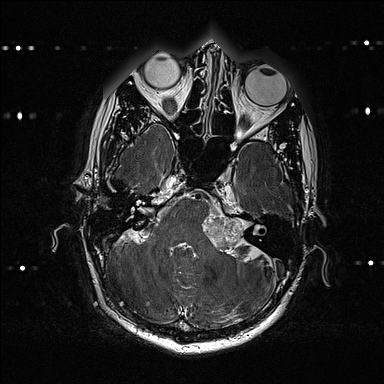
55-year-old female patient. Axial 1.5 T MRI through the skull base and posterior fossa, done to plan Gamma Knife treatment; right side of the patient on the left.
High-resolution T2-weighted, slice 19 of 40 (counted upward, 1.5 mm apart).
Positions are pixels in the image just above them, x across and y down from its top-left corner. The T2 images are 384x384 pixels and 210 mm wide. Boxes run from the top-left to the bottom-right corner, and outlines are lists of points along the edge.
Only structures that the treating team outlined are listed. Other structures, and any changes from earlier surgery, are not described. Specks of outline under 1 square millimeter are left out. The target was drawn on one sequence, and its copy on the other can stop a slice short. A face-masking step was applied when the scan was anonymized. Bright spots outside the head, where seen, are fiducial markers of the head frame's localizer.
Vestibular schwannoma (acoustic neuroma) on the left, outline (243 226), (242 237), (238 244), (233 248), (224 250), (218 250), (215 247), (203 228), (205 219), (208 216), (237 218). On this slice it is 23 mm along its longest axis and 20 mm across.
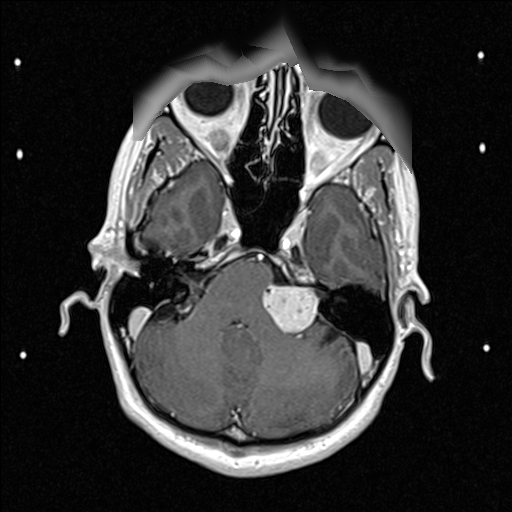
Nearly the same level, contrast-enhanced T1-weighted, slice 48/120.
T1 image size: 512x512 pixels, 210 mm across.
Tumor: outline (311 324), (298 331), (284 331), (264 306), (265 289), (270 285), (309 289), (318 299), (316 314). On this slice it is 24 mm along its longest axis and 20 mm across. The lesion enhances fairly homogeneously.
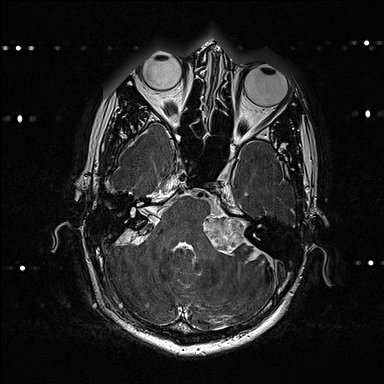
Slice 20 of 40, high-resolution T2-weighted.
Tumor: outline (243 226), (243 237), (240 244), (234 249), (226 251), (216 249), (204 230), (204 220), (210 215), (215 217), (236 218). On this slice it is 24 mm along its longest axis and 20 mm across.
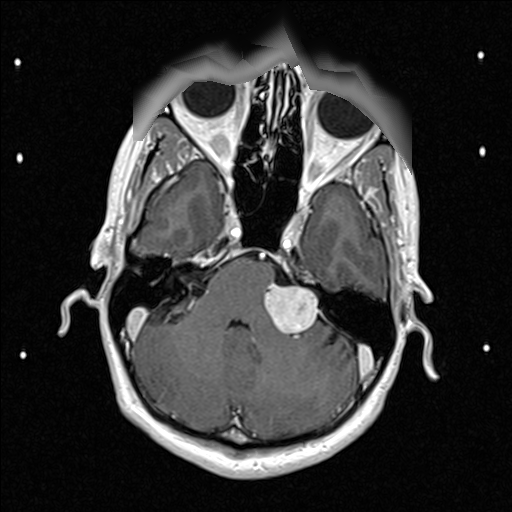
Nearly the same level, contrast-enhanced T1-weighted, slice 49/120.
Tumor: outline (269 286), (274 284), (281 287), (300 287), (312 292), (317 300), (317 313), (312 324), (296 333), (281 331), (265 306), (266 293). On this slice it is 24 mm along its longest axis and 20 mm across. It enhances strongly and fairly evenly.
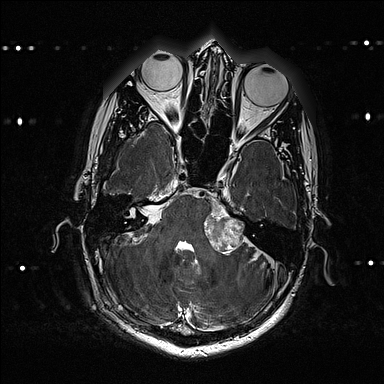
Slice 21 of 40, high-resolution T2-weighted.
Tumor: outline (243 235), (240 244), (235 249), (226 252), (217 251), (211 246), (205 232), (207 218), (210 214), (217 218), (233 219), (242 226). On this slice it is 24 mm along its longest axis and 20 mm across.
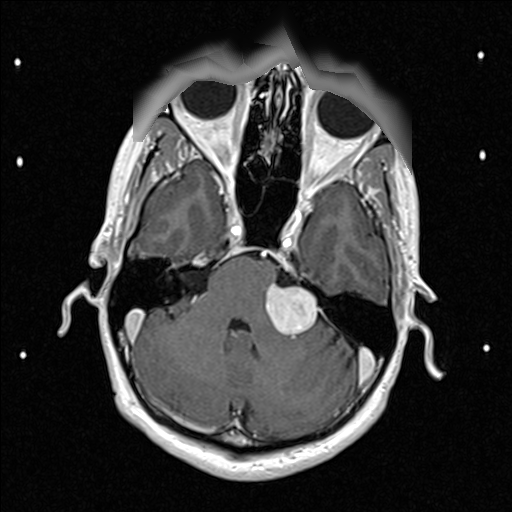
Nearly the same level, contrast-enhanced T1-weighted, slice 50/120.
Tumor: outline (317 312), (314 323), (307 330), (294 334), (282 333), (275 326), (266 308), (269 289), (273 284), (283 289), (301 288), (314 297). On this slice it is 23 mm along its longest axis and 20 mm across. The lesion enhances fairly homogeneously.
The tumor is at its widest on T1 slice 49: 24 x 20 mm. Over all slices it is 22 mm tall, with a volume of 4.8 cm³.